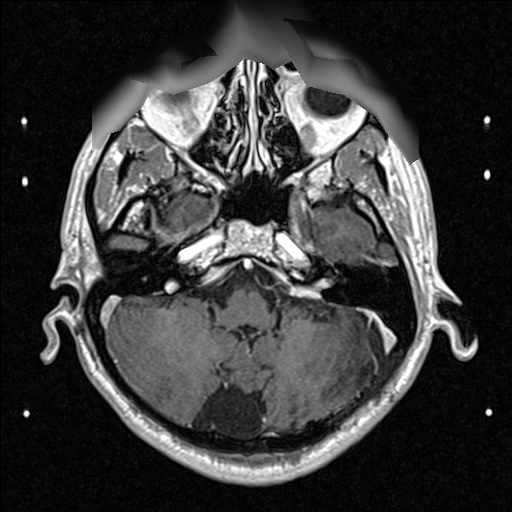
Axial MRI of the head at 1.5 T in a 47-year-old male patient, acquired for Gamma Knife radiosurgery planning. The patient's right is on the left of the image.
T1-weighted with contrast, slice 36 of 120 (counted upward, 1.5 mm apart).
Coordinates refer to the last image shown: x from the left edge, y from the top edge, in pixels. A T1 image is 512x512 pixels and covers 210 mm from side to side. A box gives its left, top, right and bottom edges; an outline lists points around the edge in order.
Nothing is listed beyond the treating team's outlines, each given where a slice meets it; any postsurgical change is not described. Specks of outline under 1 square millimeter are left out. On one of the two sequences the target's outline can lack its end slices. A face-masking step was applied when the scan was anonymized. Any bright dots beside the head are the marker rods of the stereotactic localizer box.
On the patient's left side there is a vestibular schwannoma: box {"left": 290, "top": 281, "right": 324, "bottom": 299}. Longest in-plane diameter 14 mm, perpendicular width 7.6 mm. It enhances and is brighter than brain.
Cochlea on the left, box {"left": 324, "top": 270, "right": 334, "bottom": 277}.
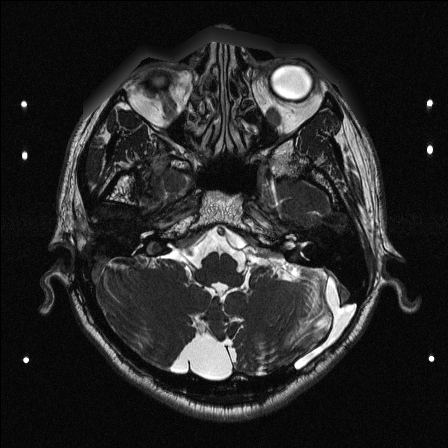
Nearly the same level, thin-slice T2-weighted CISS, slice 27/80.
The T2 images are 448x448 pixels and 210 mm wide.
The tumor on this image: box {"left": 255, "top": 247, "right": 281, "bottom": 259}. Longest in-plane diameter 12 mm, perpendicular width 5.5 mm. Its signal is lower than that of CSF on this sequence.
Cochlea on the left, box {"left": 285, "top": 234, "right": 297, "bottom": 241}.
This level passes through the lower part of the tumor, which is 16 mm tall in all.
At their closest over all slices, the outlines of the tumor and the cochlea are 2.6 mm apart.